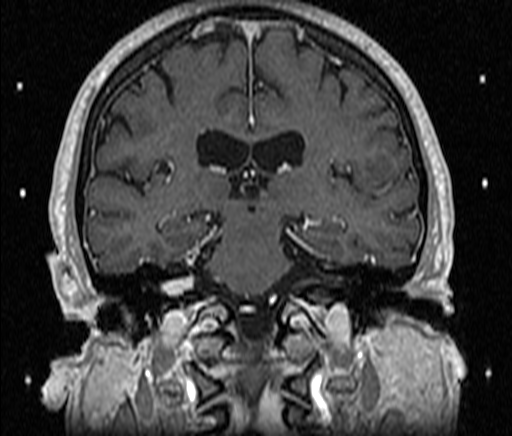
68-year-old male patient. Coronal views rebuilt from the axial 3D planning MRI (1.5 T), patient's right on the left.
Contrast-enhanced T1-weighted, coronal plane.
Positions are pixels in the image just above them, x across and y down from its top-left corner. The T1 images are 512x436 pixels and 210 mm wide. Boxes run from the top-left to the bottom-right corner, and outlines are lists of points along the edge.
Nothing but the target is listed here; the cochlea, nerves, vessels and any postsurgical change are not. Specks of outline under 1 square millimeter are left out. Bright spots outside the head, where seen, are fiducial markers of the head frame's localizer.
Right vestibular schwannoma: box {"x1": 161, "y1": 276, "x2": 194, "y2": 295}. Transverse 14 mm, craniocaudal 7.8 mm in this plane. The lesion enhances fairly homogeneously.
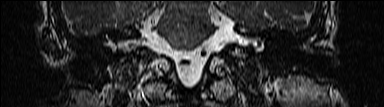
The same plane, high-resolution T2-weighted.
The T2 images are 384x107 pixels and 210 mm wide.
Tumor: box {"x1": 119, "y1": 38, "x2": 144, "y2": 52}. Transverse 14 mm, craniocaudal 7.7 mm in this plane. Compared with the bright fluid it appears gray.
From the outlines on all axial T1 slices, the tumor spans 14 mm from side to side, 9.3 mm from front to back and 10 mm from bottom to top; its volume is 0.41 cm³.